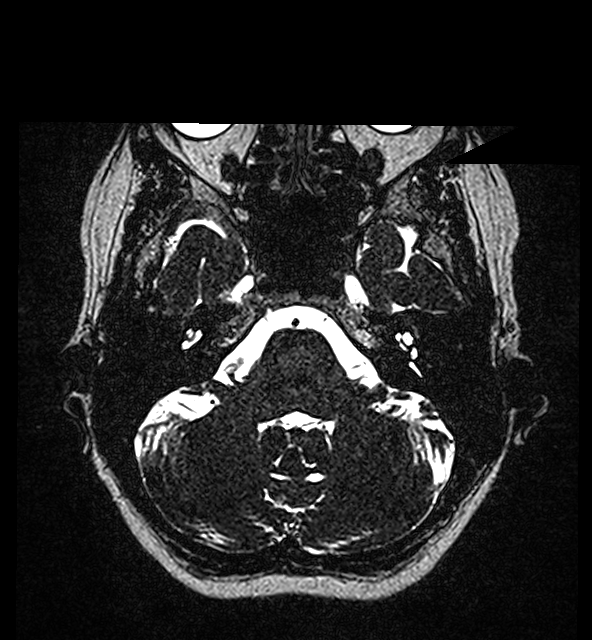
Axial MRI of the internal auditory canals at 1.5 T in a woman, from routine clinical care. The patient's right is on the left of the image.
Slice 29 of 72, high-resolution T2-weighted (SPACE) (0.6 mm spacing, numbered from below).
FINDINGS:
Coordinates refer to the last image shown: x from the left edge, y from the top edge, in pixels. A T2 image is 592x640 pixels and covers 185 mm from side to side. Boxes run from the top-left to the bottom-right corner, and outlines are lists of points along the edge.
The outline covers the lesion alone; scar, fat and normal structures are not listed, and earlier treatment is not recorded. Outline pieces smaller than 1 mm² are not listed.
Vestibular schwannoma (acoustic neuroma) on the right, box left=227, top=355, right=244, bottom=373. It measures 6.9 x 4 mm on this slice (longest diameter and the width at right angles to it). This slice clips the lower edge of the tumor.
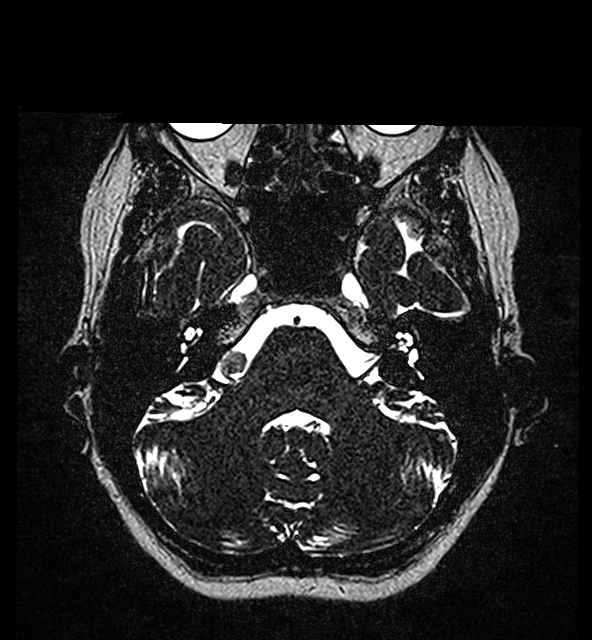
1.2 mm higher: slice 31/72.
The tumor on this image: outline [232, 351], [228, 355], [226, 355], [226, 357], [223, 361], [223, 364], [222, 364], [222, 370], [225, 373], [238, 374], [238, 373], [242, 372], [242, 370], [244, 369], [244, 367], [248, 361], [248, 356], [243, 351]. It measures 9.3 x 7.2 mm on this slice (longest diameter and the width at right angles to it). Its signal is lower than that of CSF on this sequence.
Impression:
These levels pass through the lower part of the tumor, which is 13 mm tall in all.